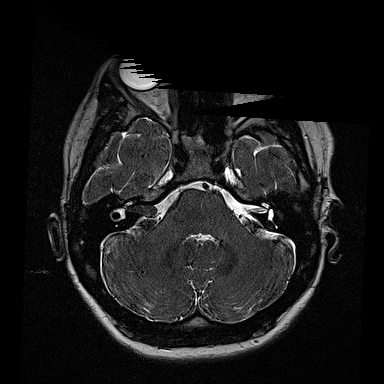
Axial MRI of the internal auditory canals at 3 T in a woman, from routine clinical care. The patient's right is on the left of the image.
Heavily T2-weighted image, slice 26/52 from the bottom; slice spacing 0.5 mm.
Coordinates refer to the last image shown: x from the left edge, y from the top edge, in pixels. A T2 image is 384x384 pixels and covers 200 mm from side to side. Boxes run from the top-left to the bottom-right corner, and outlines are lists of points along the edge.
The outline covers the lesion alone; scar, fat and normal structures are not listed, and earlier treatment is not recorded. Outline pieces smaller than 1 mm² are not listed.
Right vestibular schwannoma (acoustic neuroma): outline (127,207), (127,210), (129,210), (131,213), (143,214), (146,217), (155,217), (157,215), (157,208), (155,206), (134,206), (133,205), (133,206). It measures 16 x 6.7 mm on this slice (longest diameter and the width at right angles to it). Its signal is lower than that of CSF on this sequence.
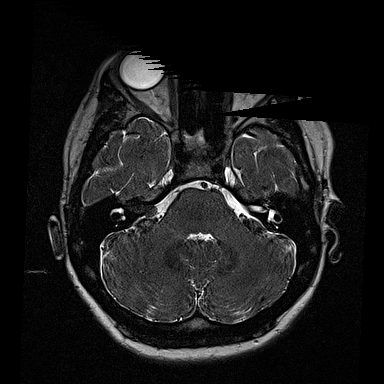
1 mm higher: slice 28/52.
Schwannoma, outline (128,205), (128,209), (130,209), (130,211), (132,213), (143,213), (143,214), (146,214), (146,216), (154,216), (157,213), (157,209), (155,208), (155,206), (138,206), (138,205), (133,205), (133,204). It measures 16 x 6.6 mm on this slice (longest diameter and the width at right angles to it).
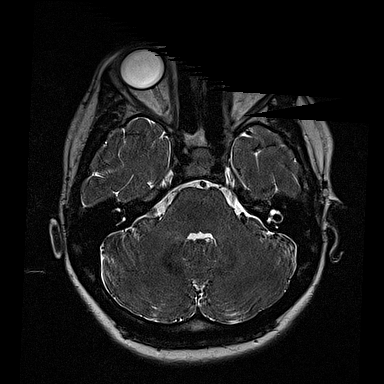
1 mm higher: slice 30/52.
Schwannoma, 2 parts, box (x1=133 y1=205 x2=144 y2=211); box (x1=150 y1=209 x2=157 y2=215). The tumor's outline ends on this slice.
The tumor is at its widest on slice 26: 16 x 6.7 mm. Over all slices it is 5.5 mm tall, with a volume of 0.27 cm³.